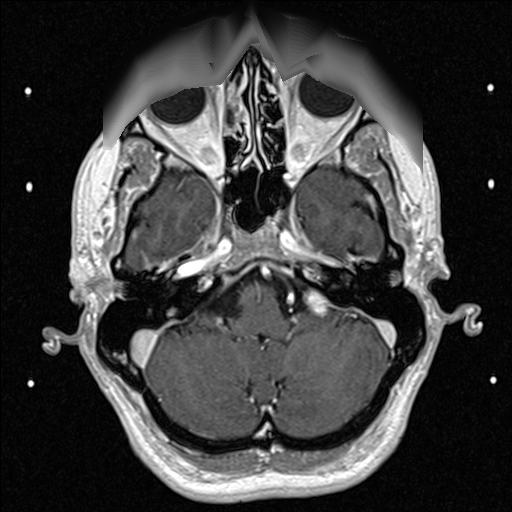
Stereotactic planning MRI (1.5 T), axial, 53-year-old man. Standard radiological display.
Contrast-enhanced T1-weighted, slice 33 of 120 (counted upward, 1.5 mm apart).
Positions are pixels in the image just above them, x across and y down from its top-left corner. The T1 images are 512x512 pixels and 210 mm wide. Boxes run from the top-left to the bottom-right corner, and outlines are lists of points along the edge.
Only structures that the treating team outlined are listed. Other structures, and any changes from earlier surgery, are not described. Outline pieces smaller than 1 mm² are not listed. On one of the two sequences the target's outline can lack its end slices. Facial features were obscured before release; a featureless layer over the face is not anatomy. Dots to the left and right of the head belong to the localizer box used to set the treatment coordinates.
There is a left-sided vestibular schwannoma (acoustic neuroma), outline (310,291), (314,290), (324,297), (327,302), (328,309), (327,315), (323,318), (315,314), (306,303), (307,298). On this slice it is 12 mm along its longest axis and 8 mm across. Enhancement is strong and mostly uniform.
The left cochlea: 2 parts, box (x1=345 y1=274 x2=352 y2=281); box (x1=340 y1=275 x2=344 y2=281).
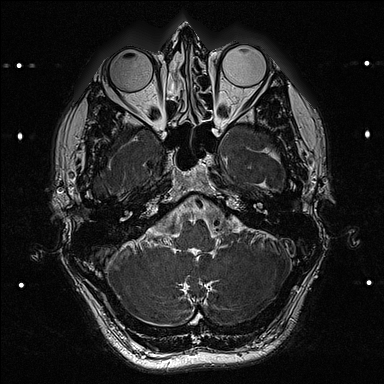
The matching high-resolution T2-weighted slice (22 of 40).
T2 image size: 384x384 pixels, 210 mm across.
Schwannoma, outline (243,232), (240,234), (235,232), (232,229), (229,224), (232,217), (234,216), (241,220), (243,224). On this slice it is 10 mm along its longest axis and 6.8 mm across.
The left cochlea: 3 parts, box (x1=257 y1=203 x2=263 y2=208); box (x1=253 y1=204 x2=256 y2=208); box (x1=256 y1=208 x2=261 y2=212).
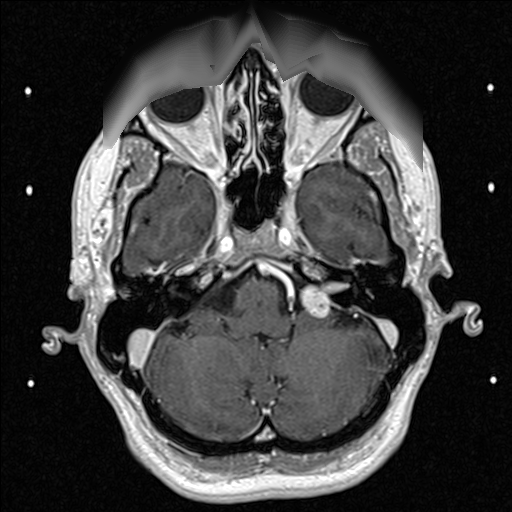
Next slice up, contrast-enhanced T1-weighted (34 of 120).
Schwannoma, outline (349,285), (348,288), (328,294), (330,302), (329,313), (325,318), (317,318), (312,316), (306,311), (302,304), (301,291), (308,285), (313,285), (319,288), (323,285), (332,282). On this slice it is 21 mm along its longest axis and 15 mm across. It enhances and is brighter than brain.
The left cochlea: box (x1=341 y1=274 x2=352 y2=282).
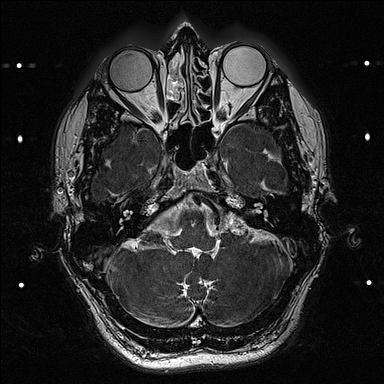
The matching high-resolution T2-weighted slice (23 of 40).
Schwannoma, outline (257,214), (256,216), (245,220), (245,232), (241,236), (236,236), (232,234), (228,231), (225,222), (225,217), (230,213), (237,214), (240,212), (246,212). On this slice it is 18 mm along its longest axis and 14 mm across.
The left cochlea: box (x1=254 y1=203 x2=263 y2=209).
These levels pass through the lower part of a left vestibular schwannoma (acoustic neuroma) that spans 14 mm from bottom to top.
At their closest over all slices, the outlines of the tumor and the cochlea are 1.6 mm apart.